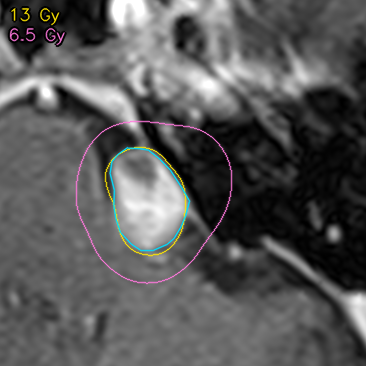
Gamma Knife treatment plan for a 62-year-old male patient, shown on enlarged axial MRI (50 mm across). The patient's right is on the left of the image.
Contrast-enhanced T1-weighted 3D gradient-echo, lower part of the target.
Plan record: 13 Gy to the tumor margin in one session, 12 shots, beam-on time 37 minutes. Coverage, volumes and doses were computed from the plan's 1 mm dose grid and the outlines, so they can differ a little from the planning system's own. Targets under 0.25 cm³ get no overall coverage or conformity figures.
A left vestibular schwannoma (acoustic neuroma) is outlined in cyan. The prescription dose of 13 Gy is drawn in yellow and the 6.5 Gy isodose in pink. The prescription line encloses essentially the whole target on this slice.
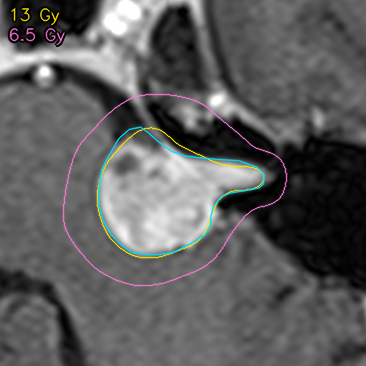
Contrast-enhanced T1-weighted 3D gradient-echo, largest cross-section of the target.
The prescription line covers about 96% of the target on this slice.
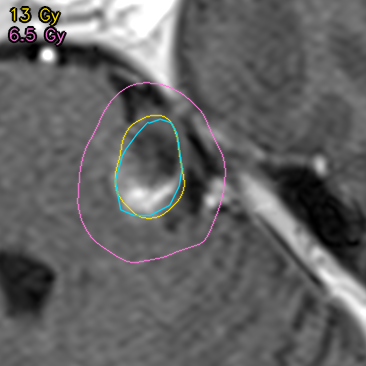
Upper level, contrast-enhanced T1-weighted 3D gradient-echo.
The prescription line covers about 98% of the target on this slice.
The target volume is 2.6 cm³ and the prescription isodose volume is 2.8 cm³. Coverage is about 94% and selectivity about 0.90, for a Paddick conformity index of about 0.85. The gradient index is about 2.8. The maximum dose is about 26 Gy, so the prescription falls on the 50% isodose.